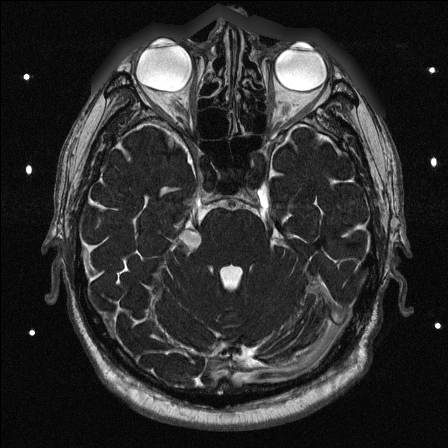
Axial MRI of the head at 1.5 T in a 73-year-old male patient, acquired for Gamma Knife radiosurgery planning. The patient's right is on the left of the image.
High-resolution T2-weighted (CISS) image, slice 32/80 from the bottom; slice spacing 1.5 mm.
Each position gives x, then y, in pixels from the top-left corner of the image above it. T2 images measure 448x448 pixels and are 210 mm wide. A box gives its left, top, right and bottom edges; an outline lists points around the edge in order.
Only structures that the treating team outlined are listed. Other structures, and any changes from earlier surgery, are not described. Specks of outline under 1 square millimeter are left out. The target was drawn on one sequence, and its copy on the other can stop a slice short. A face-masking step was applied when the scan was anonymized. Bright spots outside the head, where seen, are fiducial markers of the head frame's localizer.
There is a right-sided vestibular schwannoma (acoustic neuroma), outline (201 236), (200 245), (195 251), (189 253), (184 253), (181 251), (178 249), (177 241), (178 236), (183 230), (187 229), (193 229), (197 231). Longest in-plane diameter 12 mm, perpendicular width 11 mm.
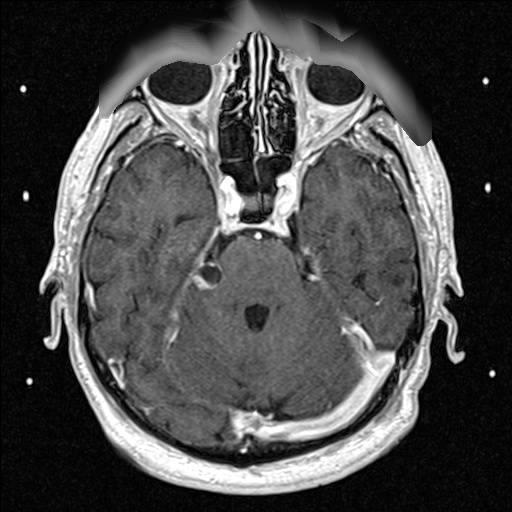
Nearly the same level, contrast-enhanced T1-weighted, slice 43/120.
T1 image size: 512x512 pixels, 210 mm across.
Schwannoma, outline (200 265), (205 262), (213 263), (218 266), (222 272), (222 281), (215 288), (210 290), (205 290), (196 285), (195 276), (197 270). Longest in-plane diameter 12 mm, perpendicular width 11 mm. It is largely non-enhancing inside, a cystic-looking pattern.
This level passes through the upper part of the tumor, which is 20 mm tall in all.